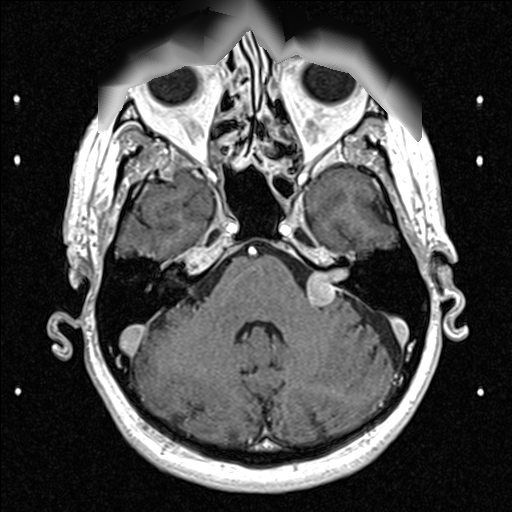
Stereotactic planning MRI (1.5 T), axial, 69-year-old male patient. Standard radiological display.
Post-gadolinium T1-weighted, slice 38 of 120 (counted upward, 1.5 mm apart).
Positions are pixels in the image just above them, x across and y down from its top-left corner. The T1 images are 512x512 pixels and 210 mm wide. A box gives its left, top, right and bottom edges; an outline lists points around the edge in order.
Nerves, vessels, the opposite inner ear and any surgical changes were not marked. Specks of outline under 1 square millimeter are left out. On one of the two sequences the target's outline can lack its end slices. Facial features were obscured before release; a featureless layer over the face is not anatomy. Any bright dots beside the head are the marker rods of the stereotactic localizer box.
Left acoustic neuroma (vestibular schwannoma): box (x1=307 y1=269 x2=347 y2=306). On this slice it is 19 mm along its longest axis and 14 mm across. It enhances strongly and fairly evenly.
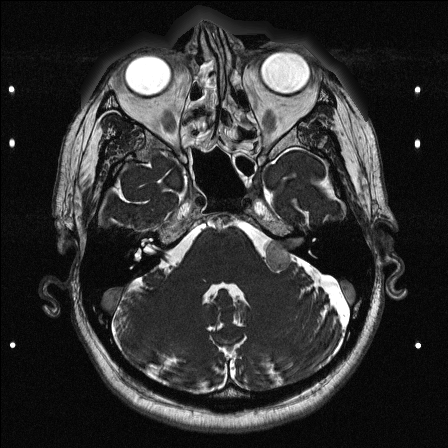
The matching high-resolution T2-weighted (CISS) slice (25 of 80).
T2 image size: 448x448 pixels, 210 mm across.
Tumor: box (x1=266 y1=240 x2=299 y2=270). On this slice it is 18 mm along its longest axis and 14 mm across. Compared with the bright fluid it appears gray.
This level passes through the middle part of the tumor, which is 15 mm tall in all.